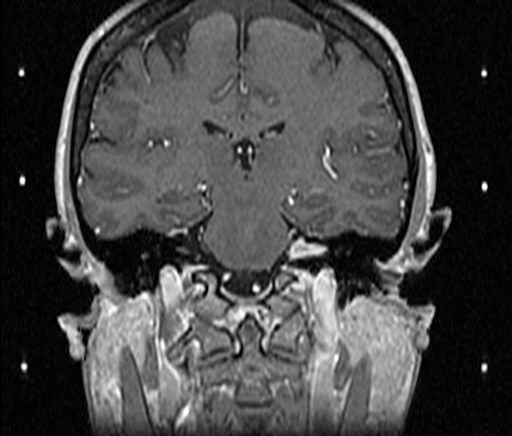
Stereotactic planning MRI (1.5 T), 54-year-old female patient, reformatted in the coronal plane from axial slices. Superior is up; the patient's left is on the viewer's right.
Coronal view, contrast-enhanced T1-weighted.
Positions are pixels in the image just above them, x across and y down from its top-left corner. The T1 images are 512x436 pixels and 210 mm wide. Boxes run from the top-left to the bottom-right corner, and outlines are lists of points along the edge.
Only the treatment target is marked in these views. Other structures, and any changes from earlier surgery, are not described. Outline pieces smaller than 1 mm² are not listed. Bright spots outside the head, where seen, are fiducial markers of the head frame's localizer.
Vestibular schwannoma on the left, box (x1=289 y1=237 x2=327 y2=261). It measures 16 mm from side to side and 9.8 mm from top to bottom in this plane. The lesion enhances.
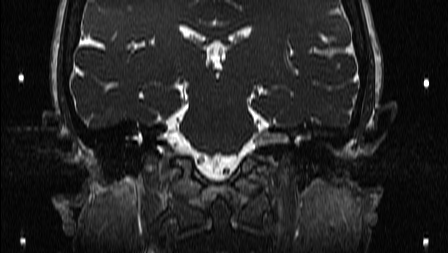
High-resolution T2-weighted (CISS), same coronal plane.
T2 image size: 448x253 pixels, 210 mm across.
Schwannoma, box (x1=255 y1=128 x2=288 y2=149). It measures 15 mm from side to side and 9.8 mm from top to bottom in this plane. Its signal is lower than that of CSF on this sequence.
Overall extent on T1: 16 mm transverse, 9.9 mm anteroposterior, 10 mm craniocaudal. Volume 0.57 cm³.